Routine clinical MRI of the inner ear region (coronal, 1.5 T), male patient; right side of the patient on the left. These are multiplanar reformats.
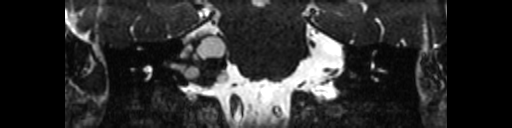
Thin-slice T2-weighted CISS, slice 35 of 75 (counted from the front, 0.4 mm apart).
Findings:
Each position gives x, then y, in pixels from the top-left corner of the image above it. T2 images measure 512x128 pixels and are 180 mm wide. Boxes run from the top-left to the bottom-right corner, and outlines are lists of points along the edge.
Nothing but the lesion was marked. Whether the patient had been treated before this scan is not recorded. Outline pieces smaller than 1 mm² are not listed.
Right vestibular schwannoma (acoustic neuroma): box x1=161, y1=28, x2=228, y2=87. On this slice it is 24 mm along its longest axis and 21 mm across. Compared with the bright fluid it appears gray.
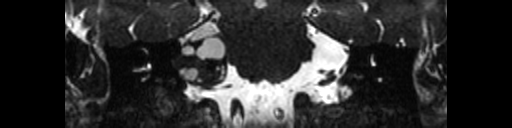
1.2 mm further back: slice 38/75.
The tumor on this image: box x1=167, y1=24, x2=228, y2=89. On this slice it is 23 mm along its longest axis and 22 mm across.
Impression:
These levels pass through the middle part of a right vestibular schwannoma (acoustic neuroma) that spans 24 mm from front to back.